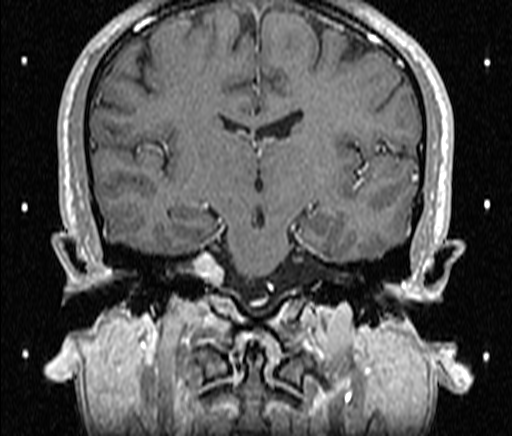
37-year-old male patient. Coronal views rebuilt from the axial 3D planning MRI (1.5 T), patient's right on the left.
Post-gadolinium T1-weighted, coronal plane 1 of 3, front to back.
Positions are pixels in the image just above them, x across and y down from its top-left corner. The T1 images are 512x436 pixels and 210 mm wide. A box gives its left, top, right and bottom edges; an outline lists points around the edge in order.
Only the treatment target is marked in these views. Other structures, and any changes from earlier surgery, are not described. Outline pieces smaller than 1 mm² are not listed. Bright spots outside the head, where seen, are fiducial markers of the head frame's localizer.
Right vestibular schwannoma: box {"left": 194, "top": 253, "right": 223, "bottom": 286}. It measures 12 mm from side to side and 14 mm from top to bottom in this plane. Enhancement is strong and mostly uniform.
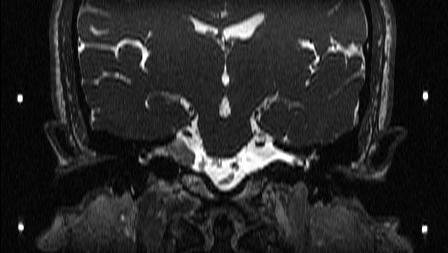
High-resolution T2-weighted (CISS), same coronal plane.
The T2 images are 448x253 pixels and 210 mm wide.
Schwannoma, box {"left": 168, "top": 138, "right": 194, "bottom": 167}. It measures 12 mm from side to side and 14 mm from top to bottom in this plane. It is darker than the cerebrospinal fluid.
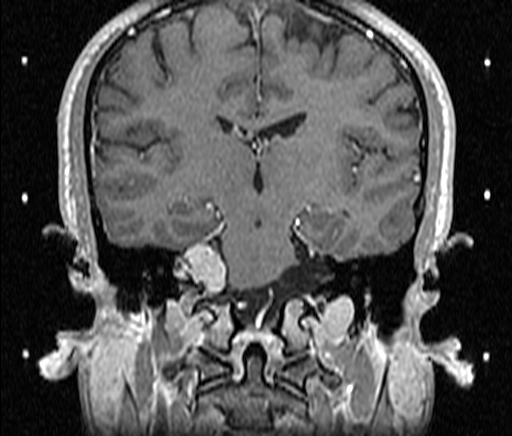
Post-gadolinium T1-weighted, coronal plane 2 of 3, front to back.
Schwannoma, box {"left": 187, "top": 244, "right": 226, "bottom": 291}. It measures 16 mm from side to side and 19 mm from top to bottom in this plane. It enhances strongly and fairly evenly.
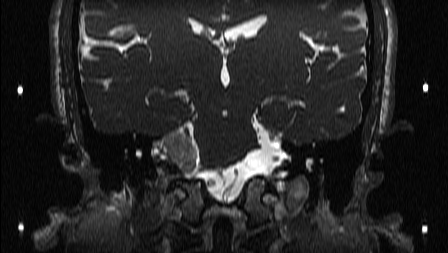
High-resolution T2-weighted (CISS), same coronal plane.
Schwannoma, box {"left": 163, "top": 130, "right": 197, "bottom": 172}. It measures 16 mm from side to side and 20 mm from top to bottom in this plane.
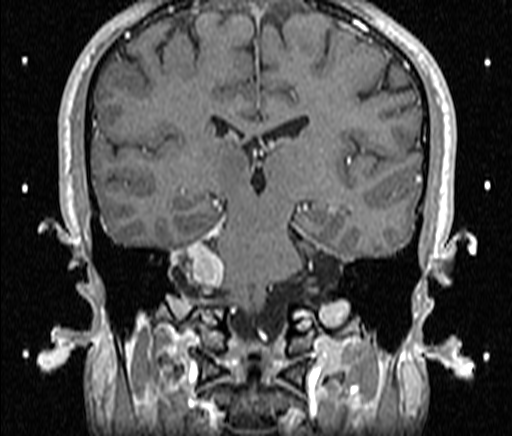
Post-gadolinium T1-weighted, coronal plane 3 of 3, front to back.
Schwannoma, box {"left": 187, "top": 244, "right": 224, "bottom": 287}. It measures 15 mm from side to side and 18 mm from top to bottom in this plane. Enhancement is strong and mostly uniform.
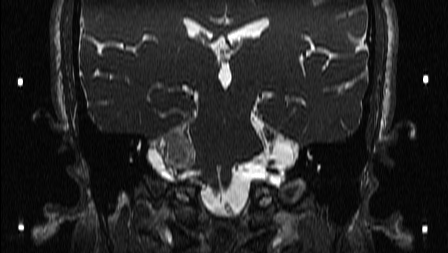
High-resolution T2-weighted (CISS), same coronal plane.
Schwannoma, box {"left": 163, "top": 130, "right": 195, "bottom": 168}. It measures 15 mm from side to side and 18 mm from top to bottom in this plane. Compared with the bright fluid it appears gray.
Overall extent on T1: 16 mm transverse, 16 mm anteroposterior, 20 mm craniocaudal. Volume 2.2 cm³.